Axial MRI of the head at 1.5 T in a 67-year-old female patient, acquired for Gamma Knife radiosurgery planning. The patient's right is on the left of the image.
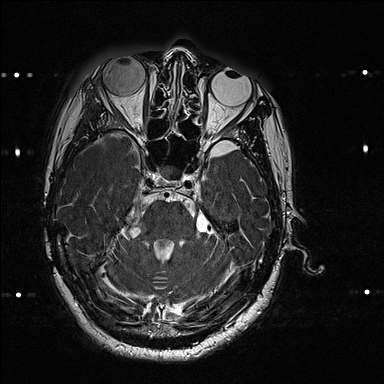
High-resolution T2-weighted image, slice 29/40 from the bottom; slice spacing 1.5 mm.
FINDINGS:
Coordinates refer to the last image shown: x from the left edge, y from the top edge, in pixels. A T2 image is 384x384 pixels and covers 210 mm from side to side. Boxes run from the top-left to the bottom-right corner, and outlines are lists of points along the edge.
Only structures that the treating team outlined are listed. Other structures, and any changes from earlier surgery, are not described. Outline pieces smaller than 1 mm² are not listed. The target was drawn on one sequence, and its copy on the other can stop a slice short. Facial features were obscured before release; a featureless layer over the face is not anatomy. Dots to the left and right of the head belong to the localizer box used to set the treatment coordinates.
Vestibular schwannoma on the right, box (x1=123 y1=215 x2=134 y2=225). It measures 6.4 x 5.3 mm on this slice (longest diameter and the width at right angles to it). Compared with the bright fluid it appears gray.
Summary:
This level passes through the upper part of the tumor, which is 20 mm tall in all.